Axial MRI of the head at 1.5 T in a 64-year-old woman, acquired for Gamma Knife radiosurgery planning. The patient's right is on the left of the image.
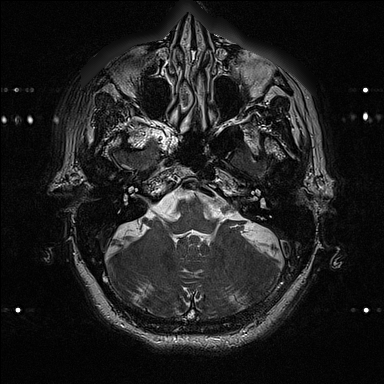
T2-weighted 3D turbo spin-echo image, slice 17/40 from the bottom; slice spacing 1.5 mm.
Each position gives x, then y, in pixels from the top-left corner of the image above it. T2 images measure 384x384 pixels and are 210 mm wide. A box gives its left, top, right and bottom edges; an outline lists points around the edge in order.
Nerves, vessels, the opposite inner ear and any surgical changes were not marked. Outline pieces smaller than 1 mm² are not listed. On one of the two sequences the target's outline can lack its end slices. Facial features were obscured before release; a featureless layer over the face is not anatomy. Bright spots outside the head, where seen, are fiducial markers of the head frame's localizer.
There is a left-sided vestibular schwannoma, outline [240, 204], [235, 210], [230, 213], [224, 213], [220, 209], [222, 206], [227, 205], [230, 202], [237, 201]. On this slice it is 11 mm along its longest axis and 5.8 mm across. Its signal is lower than that of CSF on this sequence.
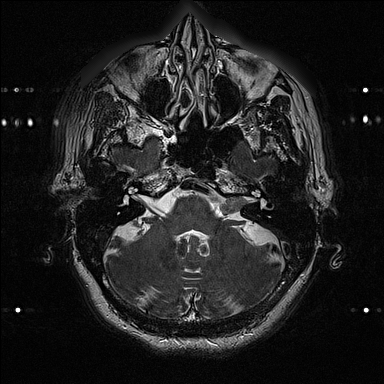
T2-weighted 3D turbo spin-echo, one slice higher (18/40).
Tumor: outline [247, 202], [239, 211], [227, 215], [224, 214], [219, 208], [220, 206], [222, 203], [230, 201], [235, 198], [244, 198]. On this slice it is 16 mm along its longest axis and 8.3 mm across. It is darker than the cerebrospinal fluid.
These levels pass through the lower part of a left vestibular schwannoma that spans 10 mm from bottom to top.